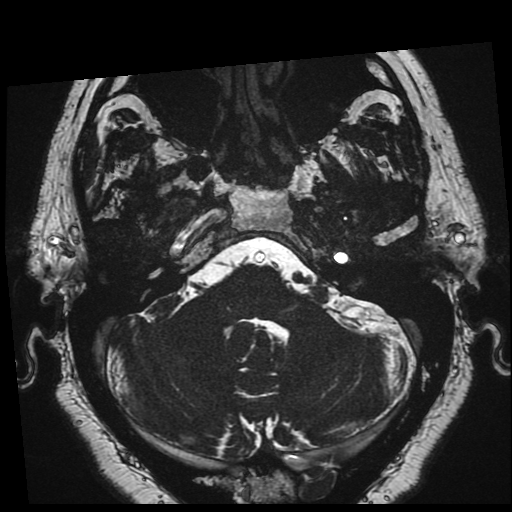
Axial 1.5 T MRI through the temporal bones and posterior fossa of a man; standard radiological display.
Heavily T2-weighted 3D FIESTA image, slice 33/68 from the bottom; slice spacing 0.5 mm.
Findings:
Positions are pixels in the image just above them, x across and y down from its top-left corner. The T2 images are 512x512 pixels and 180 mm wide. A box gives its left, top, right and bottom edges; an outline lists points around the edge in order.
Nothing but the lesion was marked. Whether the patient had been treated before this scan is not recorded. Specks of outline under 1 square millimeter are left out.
There is a left-sided vestibular schwannoma, outline (294,273), (294,281), (296,283), (311,285), (312,296), (315,298), (315,301), (323,303), (329,299), (329,290), (322,281), (318,281), (316,285), (313,285), (311,277), (306,278), (300,272). It measures 15 x 7.1 mm on this slice (longest diameter and the width at right angles to it). It is darker than the cerebrospinal fluid.
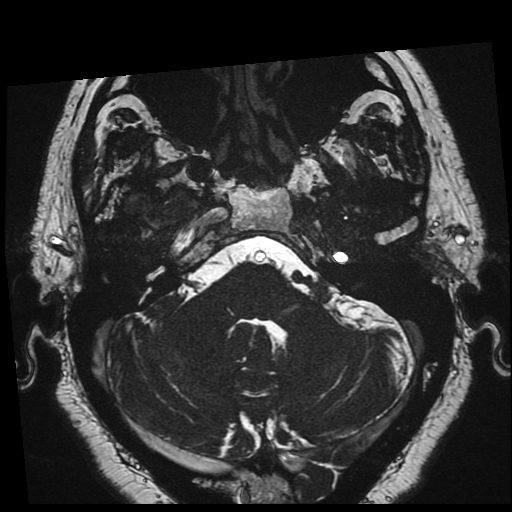
Slice 35 of 68.
Schwannoma, outline (292,273), (292,281), (294,282), (294,284), (304,284), (307,287), (311,298), (313,298), (320,304), (326,304), (331,301), (331,293), (323,281), (315,281), (312,276), (304,276), (300,271), (295,271), (294,273). It measures 17 x 7.3 mm on this slice (longest diameter and the width at right angles to it).
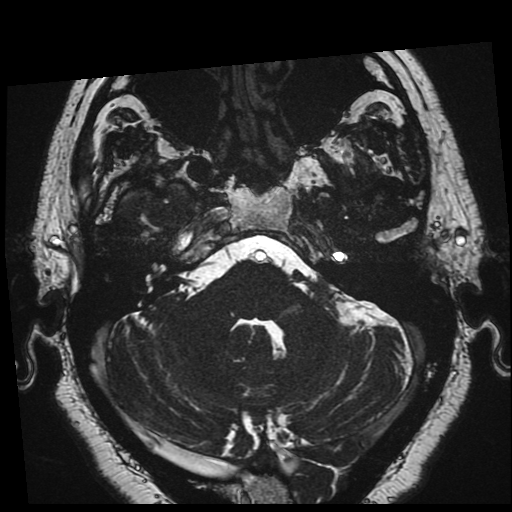
Slice 37 of 68.
Schwannoma, outline (293,270), (294,282), (307,286), (312,296), (320,304), (328,307), (334,303), (334,297), (330,293), (329,285), (320,275), (318,275), (319,282), (315,282), (305,277), (298,269). It measures 18 x 7.9 mm on this slice (longest diameter and the width at right angles to it).
IMPRESSION:
These levels pass through the lower part of the tumor, which is 16 mm tall in all.